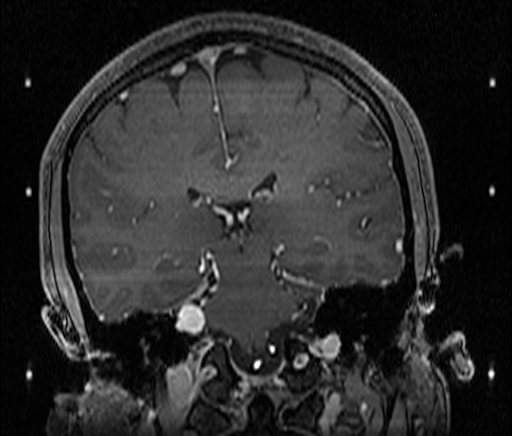
Coronal reformats of a 3 T MRI of the head in a 40-year-old man, acquired in the axial plane for Gamma Knife radiosurgery planning. The head is up and the patient's right is on the left of the image.
Post-gadolinium T1-weighted, coronal plane.
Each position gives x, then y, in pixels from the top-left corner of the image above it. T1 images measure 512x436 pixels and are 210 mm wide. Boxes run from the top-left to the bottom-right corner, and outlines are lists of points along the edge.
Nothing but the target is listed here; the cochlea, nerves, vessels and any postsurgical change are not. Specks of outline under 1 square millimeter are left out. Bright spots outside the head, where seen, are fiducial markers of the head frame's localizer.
Right vestibular schwannoma: box x1=176, y1=303, x2=205, y2=334. Transverse 12 mm, craniocaudal 13 mm in this plane. Enhancement is strong and mostly uniform.
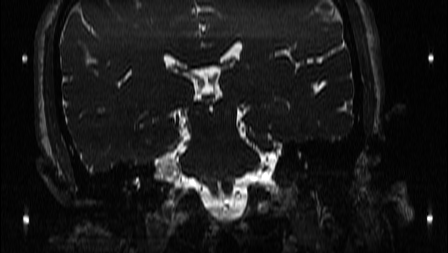
The same plane, thin-slice T2-weighted CISS.
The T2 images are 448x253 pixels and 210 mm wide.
The tumor on this image: box x1=154, y1=156, x2=179, y2=183. Transverse 12 mm, craniocaudal 13 mm in this plane. It is darker than the cerebrospinal fluid.
From the outlines on all axial T1 slices, the tumor spans 17 mm from side to side, 12 mm from front to back and 14 mm from bottom to top; its volume is 0.95 cm³.